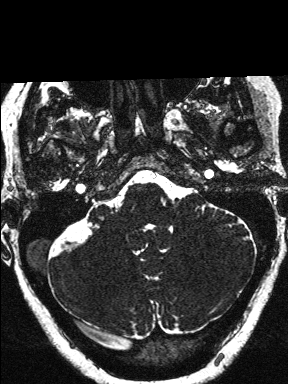
Axial MRI of the internal auditory canals at 1.5 T in a woman, from routine clinical care. The patient's right is on the left of the image.
Thin-slice T2-weighted CISS image, slice 22/64 from the bottom; slice spacing 0.7 mm.
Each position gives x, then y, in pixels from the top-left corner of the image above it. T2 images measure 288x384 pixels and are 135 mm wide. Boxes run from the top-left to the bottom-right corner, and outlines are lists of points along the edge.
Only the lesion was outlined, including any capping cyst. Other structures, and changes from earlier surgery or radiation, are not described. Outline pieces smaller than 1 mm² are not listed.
There is a right-sided vestibular schwannoma (acoustic neuroma), box left=97, top=205, right=110, bottom=216. It measures 6.6 x 5.4 mm on this slice (longest diameter and the width at right angles to it). The tumor's outline begins on this slice and continues upward.
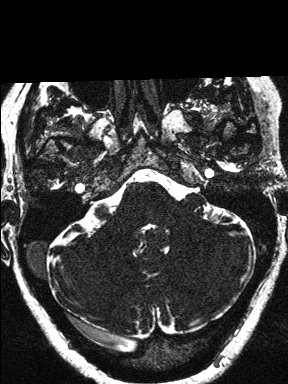
Slice 24 of 64.
Schwannoma, box left=95, top=205, right=109, bottom=220. It measures 8 x 7.4 mm on this slice (longest diameter and the width at right angles to it). It is darker than the cerebrospinal fluid.
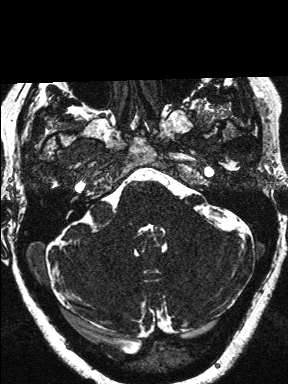
Slice 26 of 64.
Schwannoma, box left=91, top=201, right=113, bottom=226. It measures 12 x 12 mm on this slice (longest diameter and the width at right angles to it).
These levels pass through the lower part of the tumor, which is 15 mm tall in all.